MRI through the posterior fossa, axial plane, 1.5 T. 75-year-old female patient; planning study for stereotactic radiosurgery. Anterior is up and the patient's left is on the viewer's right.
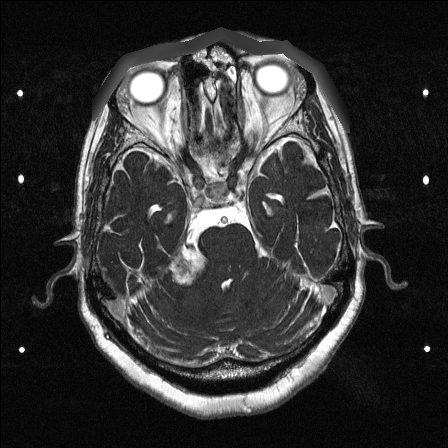
CISS, slice 37 of 80 (counted upward, 1.5 mm apart).
FINDINGS:
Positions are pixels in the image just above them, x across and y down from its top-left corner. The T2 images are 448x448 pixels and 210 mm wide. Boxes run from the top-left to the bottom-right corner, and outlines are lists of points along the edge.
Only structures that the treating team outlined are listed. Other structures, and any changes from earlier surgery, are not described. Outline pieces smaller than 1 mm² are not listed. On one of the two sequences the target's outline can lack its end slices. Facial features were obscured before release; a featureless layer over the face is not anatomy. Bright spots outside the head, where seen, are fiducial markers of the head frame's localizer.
Vestibular schwannoma on the right, outline (199 251), (205 257), (204 267), (197 274), (192 283), (189 285), (179 285), (175 281), (174 277), (173 266), (175 254), (178 251), (188 248), (194 248). Longest in-plane diameter 19 mm, perpendicular width 15 mm.
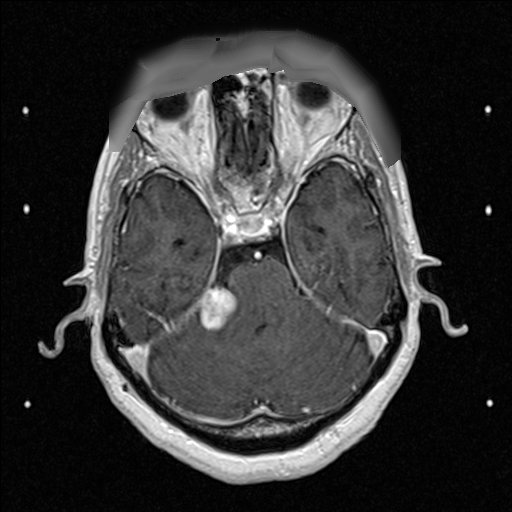
Nearly the same level, contrast-enhanced T1-weighted, slice 48/120.
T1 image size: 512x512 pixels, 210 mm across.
The tumor on this image: outline (222 288), (229 291), (235 296), (237 301), (236 309), (228 317), (221 328), (218 330), (207 330), (202 325), (201 321), (201 297), (206 291). Longest in-plane diameter 18 mm, perpendicular width 15 mm. Enhancement is strong and mostly uniform.
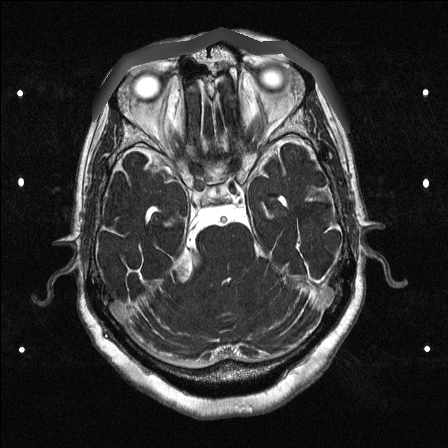
Next slice up, CISS (38 of 80).
The tumor on this image: outline (195 254), (198 259), (199 262), (198 264), (195 266), (192 270), (189 279), (185 282), (180 281), (178 279), (177 270), (179 259), (183 255), (186 253). Longest in-plane diameter 14 mm, perpendicular width 9.4 mm.
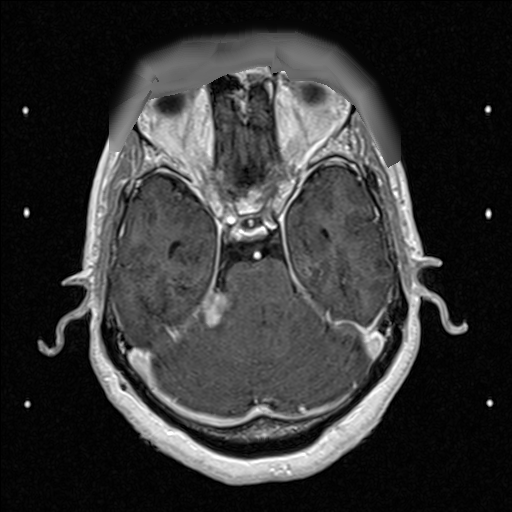
Nearly the same level, contrast-enhanced T1-weighted, slice 49/120.
The tumor on this image: outline (207 325), (205 322), (204 313), (206 310), (207 300), (211 296), (214 294), (224 295), (227 297), (230 304), (228 307), (225 309), (222 313), (220 322), (214 327). Longest in-plane diameter 14 mm, perpendicular width 9.2 mm.
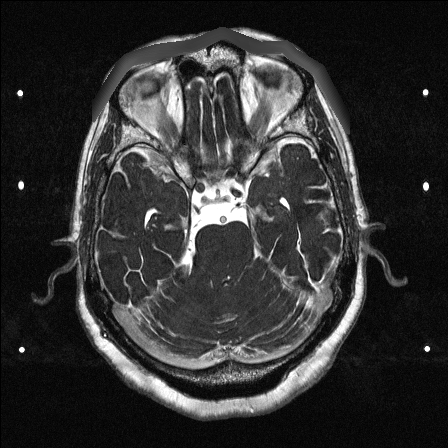
Next slice up, CISS (39 of 80).
The tumor on this image: box {"x1": 184, "y1": 269, "x2": 190, "y2": 275}. Longest in-plane diameter 3 mm, perpendicular width 2.9 mm.
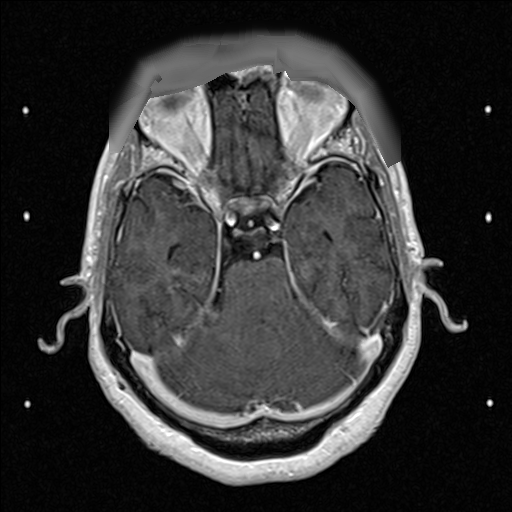
Nearly the same level, contrast-enhanced T1-weighted, slice 50/120.
The tumor on this image: box {"x1": 212, "y1": 312, "x2": 219, "y2": 319}. Longest in-plane diameter 2.8 mm, perpendicular width 2.7 mm. It enhances and is brighter than brain. The tumor's outline ends on this slice.
Impression:
These levels pass through the upper part of a right vestibular schwannoma that spans 22 mm from bottom to top.